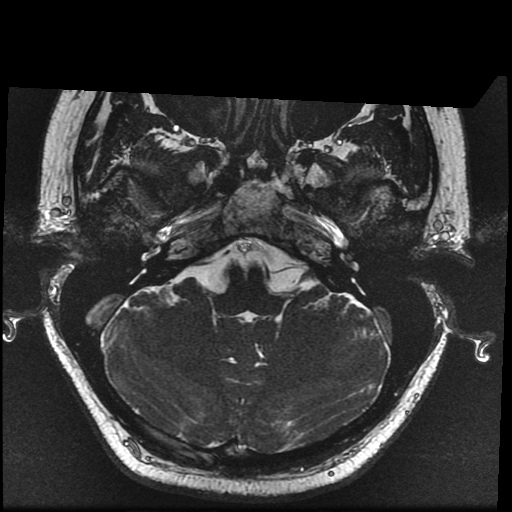
Axial MRI of the internal auditory canals at 1.5 T in a woman, from routine clinical care. The patient's right is on the left of the image.
Heavily T2-weighted 3D FIESTA, slice 16 of 56 (counted upward, 0.5 mm apart).
FINDINGS:
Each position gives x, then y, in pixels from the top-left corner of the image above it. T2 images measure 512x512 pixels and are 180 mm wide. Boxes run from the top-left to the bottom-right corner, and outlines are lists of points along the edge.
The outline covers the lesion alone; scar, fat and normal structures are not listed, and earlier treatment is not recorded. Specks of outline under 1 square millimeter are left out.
There is a left-sided acoustic neuroma (vestibular schwannoma), box (x1=301 y1=272 x2=316 y2=282). It measures 5.5 x 3.6 mm on this slice (longest diameter and the width at right angles to it). This slice clips the lower edge of the tumor.
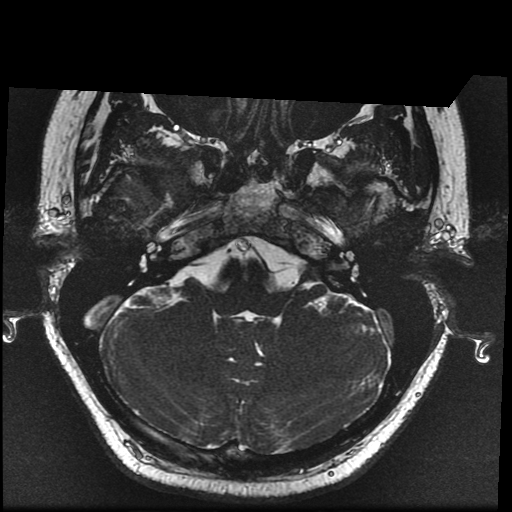
Slice 18 of 56.
Tumor: box (x1=301 y1=262 x2=332 y2=283). It measures 13 x 6.6 mm on this slice (longest diameter and the width at right angles to it). Its signal is lower than that of CSF on this sequence.
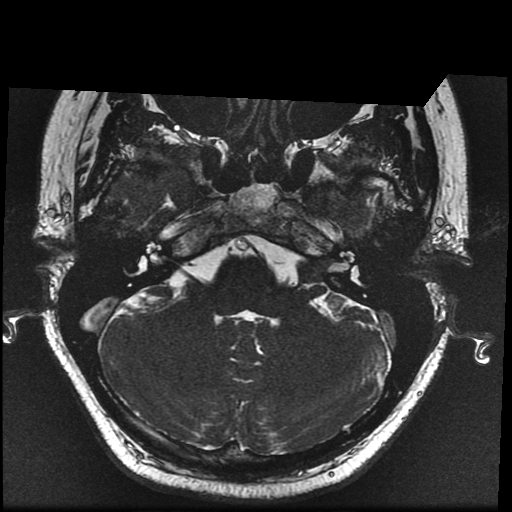
Slice 20 of 56.
Tumor: box (x1=297 y1=258 x2=334 y2=286). It measures 15 x 10 mm on this slice (longest diameter and the width at right angles to it).
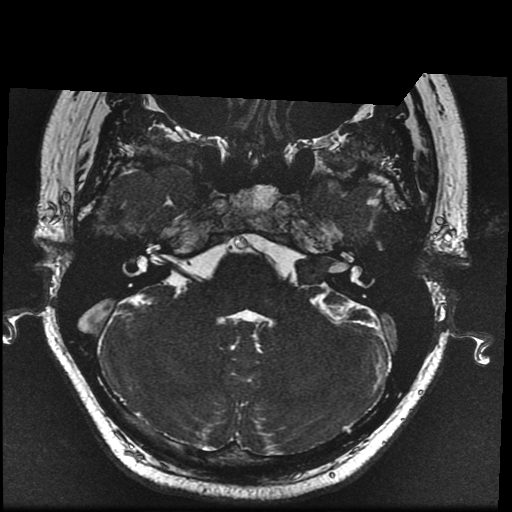
Slice 22 of 56.
Tumor: box (x1=295 y1=256 x2=334 y2=285). It measures 15 x 12 mm on this slice (longest diameter and the width at right angles to it).
Summary:
These levels pass through the lower part of a left acoustic neuroma (vestibular schwannoma) that spans 7.5 mm from bottom to top.